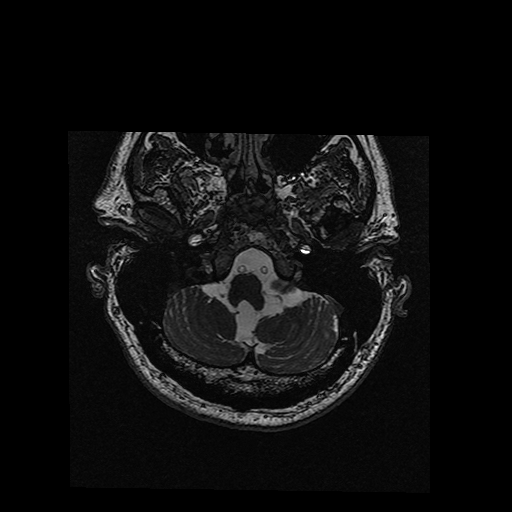
Axial 1.5 T MRI through the temporal bones and posterior fossa of a male patient; standard radiological display.
FIESTA, slice 30 of 144 (counted upward, 0.4 mm apart).
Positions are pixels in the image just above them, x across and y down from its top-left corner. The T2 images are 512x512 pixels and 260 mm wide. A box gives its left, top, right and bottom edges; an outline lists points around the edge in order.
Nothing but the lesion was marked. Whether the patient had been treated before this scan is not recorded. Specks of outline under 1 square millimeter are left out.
There is a left-sided acoustic neuroma (vestibular schwannoma), outline [271,283], [271,288], [274,289], [279,294], [288,294], [288,293], [292,292], [292,290], [294,288], [290,282], [283,282], [281,279], [275,279]. It measures 12 x 7.6 mm on this slice (longest diameter and the width at right angles to it). It is darker than the cerebrospinal fluid.
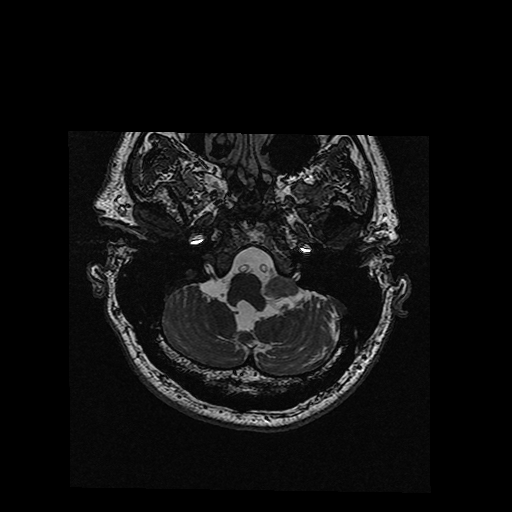
1.2 mm higher: slice 33/144.
The tumor on this image: outline [270,278], [270,280], [266,286], [266,291], [265,291], [265,295], [267,297], [273,297], [274,299], [280,299], [282,297], [286,297], [286,296], [294,296], [297,293], [297,285], [295,284], [294,279], [284,278], [279,275]. It measures 17 x 14 mm on this slice (longest diameter and the width at right angles to it). Its signal is lower than that of CSF on this sequence.
These levels pass through the lower part of a left acoustic neuroma (vestibular schwannoma) that spans 32 mm from bottom to top.